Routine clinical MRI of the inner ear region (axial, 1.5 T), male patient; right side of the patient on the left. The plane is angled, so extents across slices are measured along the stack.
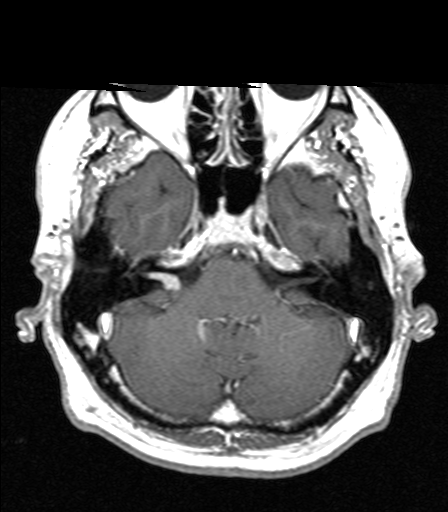
Post-gadolinium T1-weighted, slice 7 of 11 (counted upward, 3.3 mm apart).
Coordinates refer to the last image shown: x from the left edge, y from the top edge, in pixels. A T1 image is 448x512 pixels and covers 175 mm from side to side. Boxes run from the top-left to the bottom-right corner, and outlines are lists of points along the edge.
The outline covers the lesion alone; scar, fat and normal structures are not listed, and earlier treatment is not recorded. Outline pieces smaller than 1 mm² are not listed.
There is a right-sided vestibular schwannoma (acoustic neuroma), box left=145, top=272, right=181, bottom=291. On this slice it is 16 mm along its longest axis and 6.9 mm across. It enhances and is brighter than brain. The tumor's outline begins on this slice and continues upward.
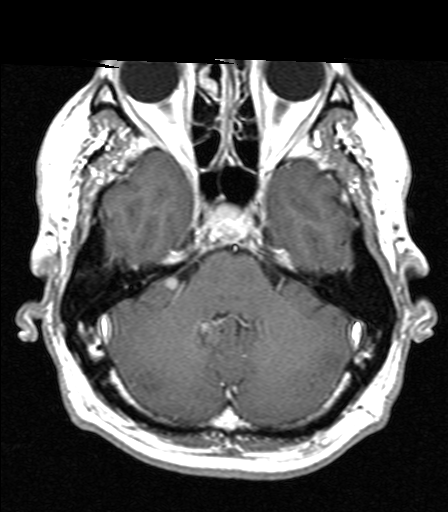
Slice 8 of 11.
Schwannoma, box left=165, top=276, right=179, bottom=291. On this slice it is 6.6 mm along its longest axis and 6.1 mm across. The tumor's outline ends on this slice.
The tumor is at its widest on slice 7: 16 x 6.9 mm. Over all slices it is 6.6 mm tall, with a volume of 0.30 cm³.